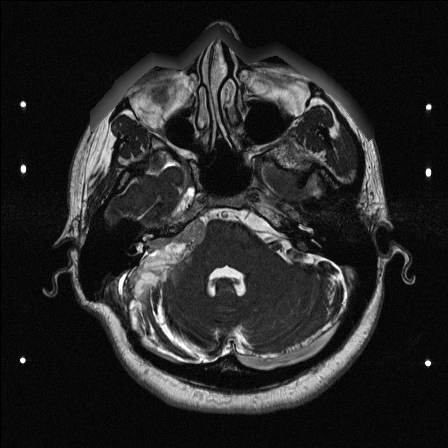
45-year-old female patient. Axial 1.5 T MRI through the skull base and posterior fossa, done to plan Gamma Knife treatment; right side of the patient on the left.
CISS image, slice 27/80 from the bottom; slice spacing 1.5 mm.
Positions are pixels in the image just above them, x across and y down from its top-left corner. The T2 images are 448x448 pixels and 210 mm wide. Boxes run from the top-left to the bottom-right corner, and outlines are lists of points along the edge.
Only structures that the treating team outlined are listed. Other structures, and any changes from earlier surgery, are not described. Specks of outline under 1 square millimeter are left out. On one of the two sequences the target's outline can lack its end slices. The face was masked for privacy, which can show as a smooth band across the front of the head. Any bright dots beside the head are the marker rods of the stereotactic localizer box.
Right acoustic neuroma (vestibular schwannoma): 2 parts, outline (206 228), (205 238), (200 245), (192 242), (193 244), (190 249), (185 249), (188 245), (187 243), (183 242), (179 244), (175 243), (171 237), (179 234), (194 220), (201 221); outline (169 244), (162 248), (156 250), (146 245), (149 242), (159 238), (167 238). Its signal is lower than that of CSF on this sequence.
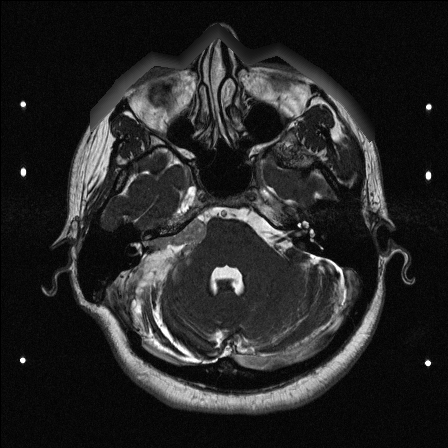
CISS, one slice higher (28/80).
Tumor: outline (207 228), (205 239), (200 244), (193 245), (192 252), (184 252), (184 246), (183 245), (168 245), (165 248), (158 250), (154 246), (145 245), (146 243), (153 240), (177 234), (194 219), (201 221). It measures 30 x 15 mm on this slice (longest diameter and the width at right angles to it).
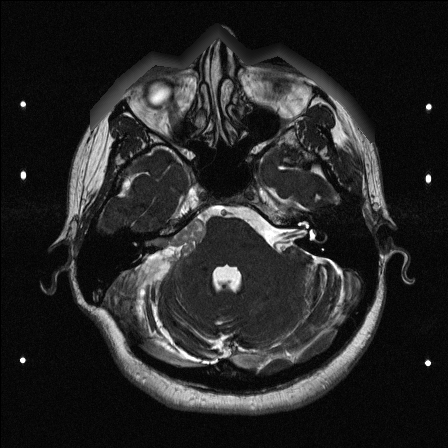
CISS, one slice higher (29/80).
Tumor: outline (207 229), (206 236), (202 242), (198 243), (193 242), (193 250), (190 253), (182 252), (182 246), (173 246), (170 245), (165 249), (160 247), (147 245), (148 242), (156 239), (171 239), (193 219), (201 221). It measures 29 x 15 mm on this slice (longest diameter and the width at right angles to it). Compared with the bright fluid it appears gray.
These levels pass through the lower part of a right acoustic neuroma (vestibular schwannoma) that spans 20 mm from bottom to top.